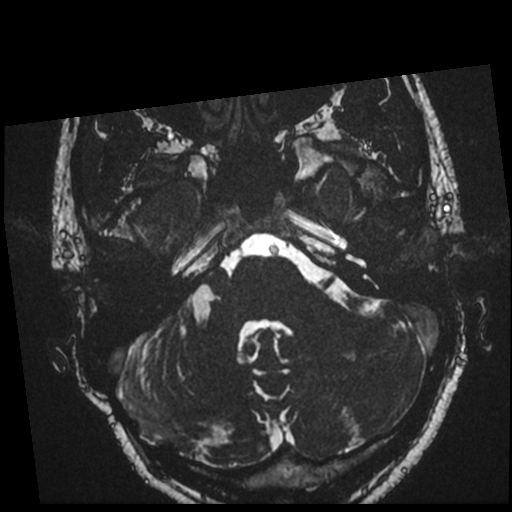
Routine MRI of the internal auditory meatuses and cerebellopontine angles, axial plane, 1.5 T, male patient. The patient's left is on the viewer's right.
Heavily T2-weighted 3D FIESTA image, slice 39/84 from the bottom; slice spacing 0.4 mm.
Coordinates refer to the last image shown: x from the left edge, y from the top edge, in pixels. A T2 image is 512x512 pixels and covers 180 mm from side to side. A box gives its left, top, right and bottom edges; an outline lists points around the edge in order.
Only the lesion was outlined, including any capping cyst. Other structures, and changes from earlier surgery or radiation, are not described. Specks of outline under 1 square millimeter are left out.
Acoustic neuroma (vestibular schwannoma) on the right, outline (223,267), (213,269), (203,279), (201,279), (202,285), (197,289), (193,296), (193,317), (195,318), (197,325), (202,325), (209,322), (209,302), (221,301), (220,295), (226,289), (226,280), (228,277), (227,272). It measures 22 x 9.6 mm on this slice (longest diameter and the width at right angles to it).
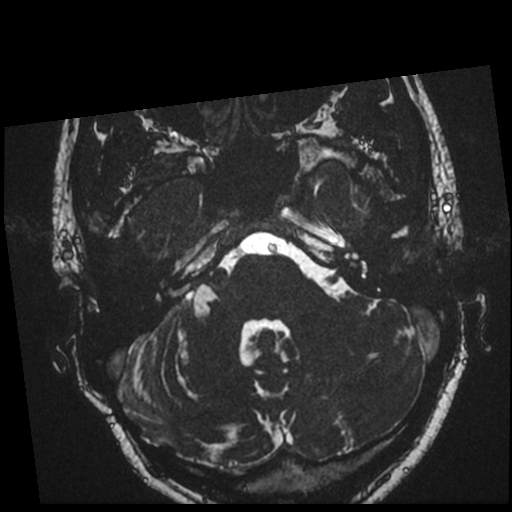
Slice 42 of 84.
Schwannoma, outline (222,267), (214,269), (209,278), (197,279), (196,281), (190,282), (190,287), (194,290), (194,311), (196,318), (210,316), (210,311), (212,308), (209,305), (209,302), (220,301), (217,292), (224,291), (228,288), (228,271). It measures 20 x 13 mm on this slice (longest diameter and the width at right angles to it).
These levels pass through the upper part of a right acoustic neuroma (vestibular schwannoma) that spans 15 mm from bottom to top.